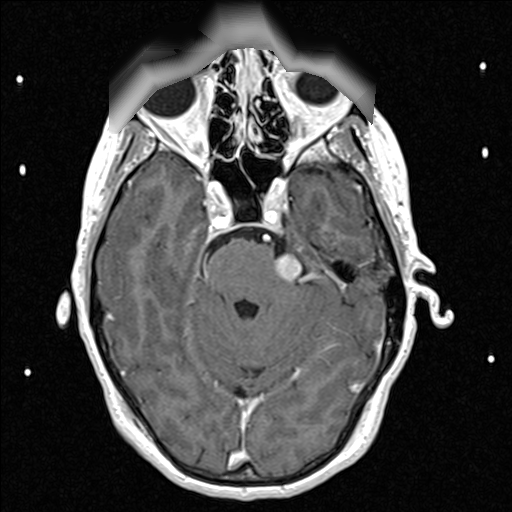
Stereotactic planning MRI (1.5 T), axial, 64-year-old woman. Standard radiological display.
Contrast-enhanced T1-weighted 3D gradient-echo, slice 46 of 120 (counted upward, 1.5 mm apart).
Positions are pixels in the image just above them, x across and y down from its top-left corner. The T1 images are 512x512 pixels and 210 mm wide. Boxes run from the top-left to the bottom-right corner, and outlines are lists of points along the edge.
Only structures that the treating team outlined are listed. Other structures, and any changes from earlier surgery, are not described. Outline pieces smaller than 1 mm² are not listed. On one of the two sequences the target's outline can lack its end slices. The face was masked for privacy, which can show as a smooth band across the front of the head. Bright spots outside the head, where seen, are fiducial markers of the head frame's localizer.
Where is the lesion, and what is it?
Left vestibular schwannoma (acoustic neuroma): outline (x=274, y=261), (x=286, y=254), (x=293, y=255), (x=301, y=264), (x=302, y=266), (x=301, y=272), (x=292, y=283), (x=289, y=283), (x=276, y=274), (x=274, y=270). On this slice it is 12 mm along its longest axis and 11 mm across. The lesion enhances fairly homogeneously.
This level passes through the upper part of a left vestibular schwannoma (acoustic neuroma) that spans 21 mm from bottom to top.